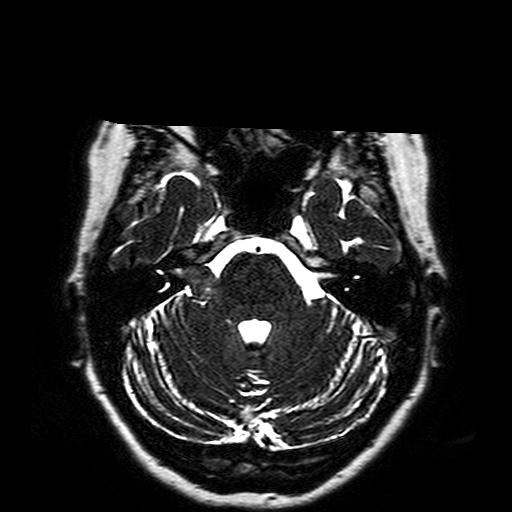
Axial 1.5 T MRI through the temporal bones and posterior fossa of a female patient; standard radiological display.
High-resolution T2-weighted (DRIVE) image, slice 36/72 from the bottom; slice spacing 0.6 mm.
FINDINGS:
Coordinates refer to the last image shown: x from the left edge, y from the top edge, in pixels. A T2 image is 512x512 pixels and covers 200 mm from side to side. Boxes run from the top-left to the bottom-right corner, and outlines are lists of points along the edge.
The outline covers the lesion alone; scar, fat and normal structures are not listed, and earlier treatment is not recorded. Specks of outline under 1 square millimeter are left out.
On the patient's right side there is a vestibular schwannoma (acoustic neuroma): outline (183, 269), (183, 278), (191, 285), (191, 292), (196, 300), (215, 299), (219, 297), (222, 292), (221, 280), (215, 277), (208, 266), (190, 266). Longest in-plane diameter 18 mm, perpendicular width 13 mm. It is darker than the cerebrospinal fluid.
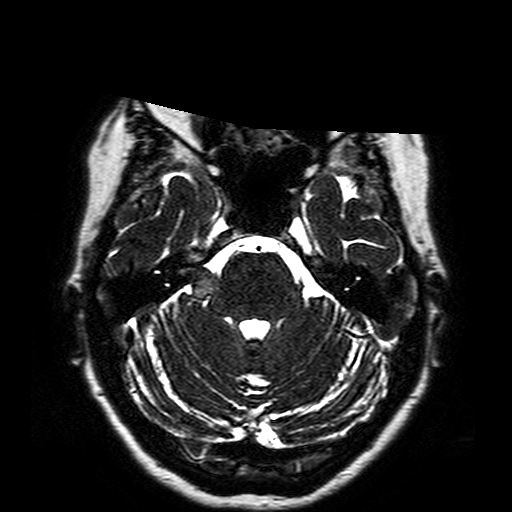
1.2 mm higher: slice 38/72.
The tumor on this image: outline (186, 269), (185, 275), (187, 275), (192, 280), (193, 295), (195, 296), (195, 298), (205, 299), (206, 297), (215, 297), (220, 293), (221, 280), (219, 280), (209, 270), (200, 267), (189, 267). Longest in-plane diameter 16 mm, perpendicular width 12 mm. Compared with the bright fluid it appears gray.
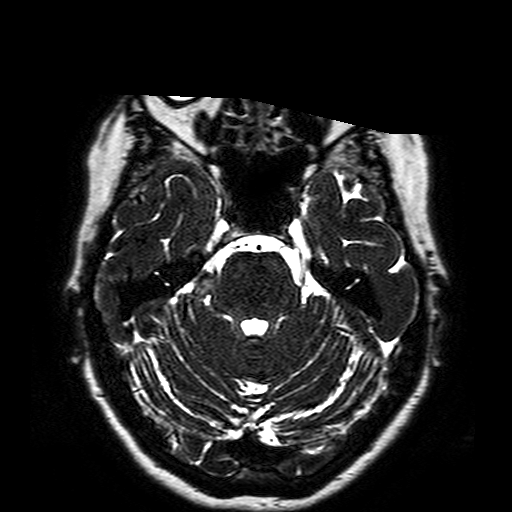
1.2 mm higher: slice 40/72.
The tumor on this image: outline (217, 271), (215, 272), (203, 271), (201, 274), (199, 274), (194, 279), (195, 289), (193, 290), (193, 295), (199, 295), (200, 297), (204, 297), (207, 294), (212, 293), (216, 289), (219, 282). Longest in-plane diameter 13 mm, perpendicular width 8.8 mm. Its signal is lower than that of CSF on this sequence.
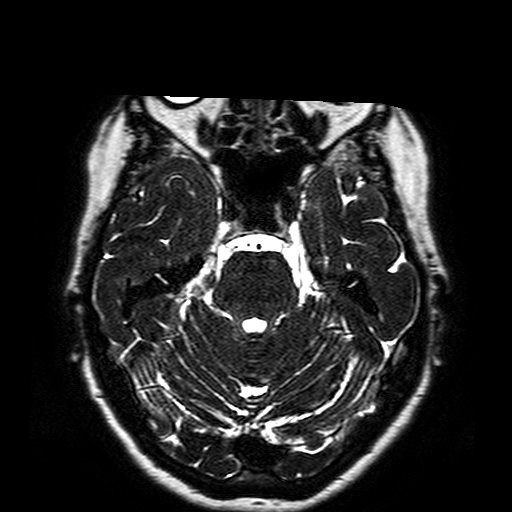
1.2 mm higher: slice 42/72.
The tumor on this image: outline (215, 272), (212, 272), (210, 275), (206, 275), (203, 278), (201, 285), (193, 285), (191, 287), (192, 293), (197, 297), (202, 297), (205, 294), (206, 290), (212, 288), (216, 281). Longest in-plane diameter 12 mm, perpendicular width 5.8 mm. Its signal is lower than that of CSF on this sequence.
IMPRESSION:
Largest axial size 18 x 13 mm, craniocaudal extent 11 mm, volume 0.87 cm³ (from the T2 outlines on all slices).